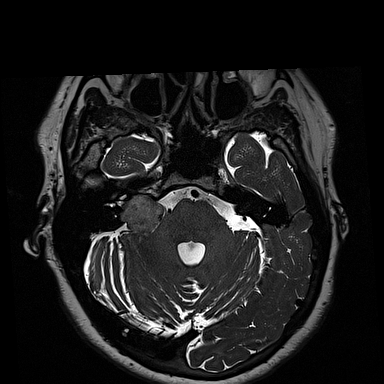
Axial MRI of the internal auditory canals at 3 T in a woman, from routine clinical care. The patient's right is on the left of the image.
High-resolution T2-weighted (SPACE), slice 38 of 60 (counted upward, 0.5 mm apart).
FINDINGS:
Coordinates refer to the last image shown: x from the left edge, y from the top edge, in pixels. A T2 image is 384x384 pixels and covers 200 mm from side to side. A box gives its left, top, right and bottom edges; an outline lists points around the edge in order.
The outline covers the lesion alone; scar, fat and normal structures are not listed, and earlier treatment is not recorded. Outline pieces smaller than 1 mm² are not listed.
Vestibular schwannoma (acoustic neuroma) on the right, box x1=121, y1=194, x2=166, y2=235. It measures 24 x 22 mm on this slice (longest diameter and the width at right angles to it). Compared with the bright fluid it appears gray.
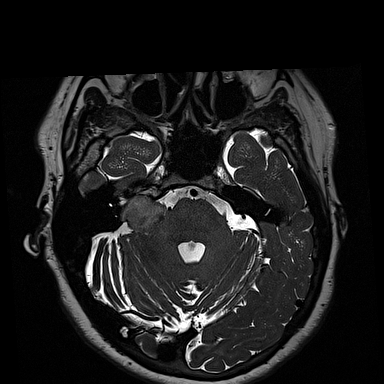
Slice 40 of 60.
The tumor on this image: box x1=120, y1=196, x2=166, y2=233. It measures 25 x 20 mm on this slice (longest diameter and the width at right angles to it). Its signal is lower than that of CSF on this sequence.
Summary:
These levels pass through the middle part of a right vestibular schwannoma (acoustic neuroma) that spans 18 mm from bottom to top.